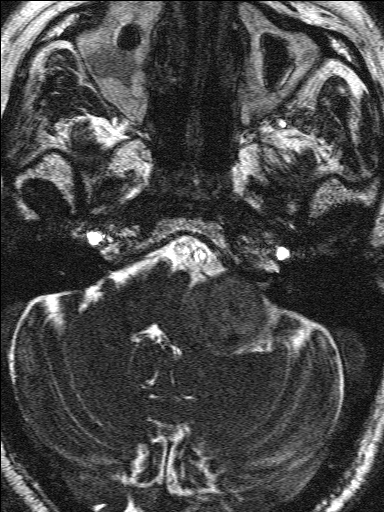
Routine clinical MRI of the inner ear region (axial, 1.5 T), male patient; right side of the patient on the left.
CISS image, slice 12/40 from the bottom; slice spacing 0.9 mm.
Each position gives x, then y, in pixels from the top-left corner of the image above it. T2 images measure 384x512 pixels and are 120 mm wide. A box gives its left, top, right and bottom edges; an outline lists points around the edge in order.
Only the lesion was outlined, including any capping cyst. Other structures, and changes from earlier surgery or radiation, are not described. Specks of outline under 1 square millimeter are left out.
Left vestibular schwannoma: outline [200,279], [182,298], [180,317], [187,334], [194,342], [220,352], [233,352], [249,345], [265,326], [266,307], [262,296], [251,284], [236,277], [215,275]. It measures 27 x 24 mm on this slice (longest diameter and the width at right angles to it). Compared with the bright fluid it appears gray.
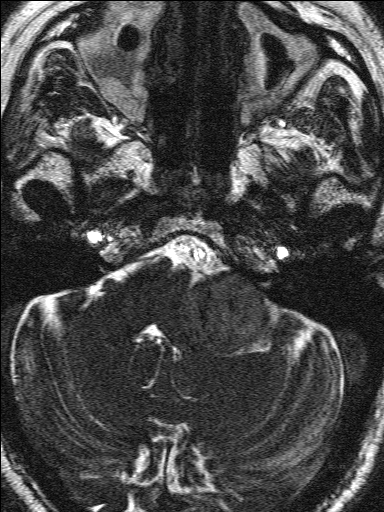
Slice 13 of 40, 0.9 mm higher.
Tumor: outline [217,272], [196,281], [185,291], [180,303], [180,322], [194,345], [227,353], [239,350], [259,336], [268,317], [263,296], [245,278]. It measures 28 x 25 mm on this slice (longest diameter and the width at right angles to it). Its signal is lower than that of CSF on this sequence.
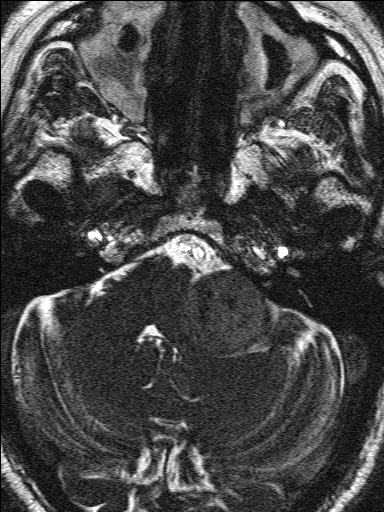
Slice 14 of 40, 0.9 mm higher.
Tumor: outline [218,271], [185,289], [178,305], [178,325], [185,339], [200,350], [216,355], [239,354], [265,334], [270,326], [271,312], [250,279], [234,272]. It measures 30 x 26 mm on this slice (longest diameter and the width at right angles to it). Its signal is lower than that of CSF on this sequence.
These levels pass through the lower part of a left vestibular schwannoma that spans 34 mm from bottom to top.